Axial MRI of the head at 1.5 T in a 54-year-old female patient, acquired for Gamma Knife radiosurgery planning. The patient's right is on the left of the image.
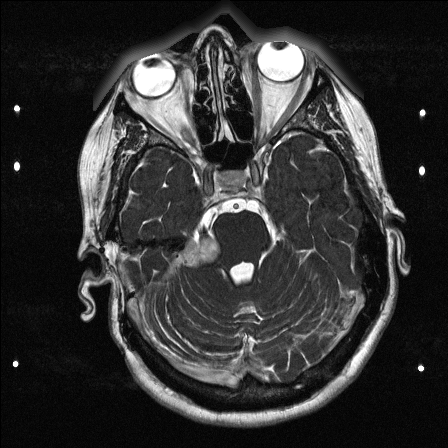
Slice 41 of 80, thin-slice T2-weighted CISS (1.5 mm spacing, numbered from below).
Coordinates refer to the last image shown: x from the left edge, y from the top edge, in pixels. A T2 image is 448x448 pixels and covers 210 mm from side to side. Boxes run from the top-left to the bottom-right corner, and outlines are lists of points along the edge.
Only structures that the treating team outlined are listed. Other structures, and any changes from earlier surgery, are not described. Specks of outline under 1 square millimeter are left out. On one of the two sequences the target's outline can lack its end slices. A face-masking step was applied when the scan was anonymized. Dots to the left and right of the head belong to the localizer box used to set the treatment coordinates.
On the patient's right side there is an acoustic neuroma (vestibular schwannoma): outline (218 245), (218 253), (215 258), (201 263), (196 266), (191 267), (186 265), (186 260), (183 260), (182 257), (187 245), (191 240), (195 241), (197 247), (199 246), (201 238), (211 237), (214 240). On this slice it is 18 mm along its longest axis and 14 mm across. Compared with the bright fluid it appears gray.
This level passes through the upper part of the tumor, which is 22 mm tall in all.